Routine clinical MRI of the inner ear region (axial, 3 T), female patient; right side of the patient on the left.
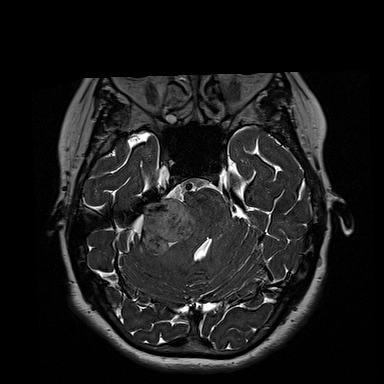
Heavily T2-weighted, slice 58 of 88 (counted upward, 0.5 mm apart).
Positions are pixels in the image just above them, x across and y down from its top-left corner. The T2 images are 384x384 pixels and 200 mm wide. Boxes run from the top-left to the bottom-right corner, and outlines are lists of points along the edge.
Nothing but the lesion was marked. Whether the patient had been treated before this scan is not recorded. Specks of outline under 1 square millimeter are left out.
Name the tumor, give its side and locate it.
There is a right-sided vestibular schwannoma, box {"x1": 134, "y1": 198, "x2": 195, "y2": 257}. It measures 34 x 28 mm on this slice (longest diameter and the width at right angles to it). Its signal is lower than that of CSF on this sequence.
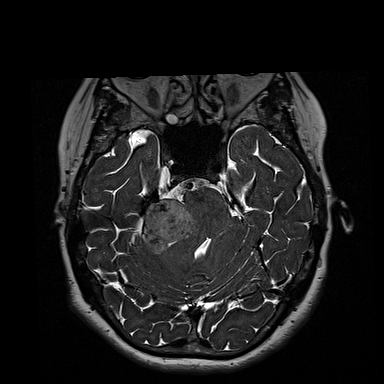
Slice 60 of 88, 1 mm higher.
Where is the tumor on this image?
Schwannoma, box {"x1": 144, "y1": 200, "x2": 194, "y2": 253}. It measures 30 x 27 mm on this slice (longest diameter and the width at right angles to it). Compared with the bright fluid it appears gray.
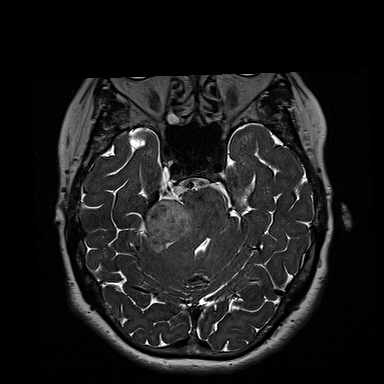
Slice 62 of 88, 1 mm higher.
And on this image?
Schwannoma, box {"x1": 146, "y1": 200, "x2": 193, "y2": 252}. It measures 29 x 24 mm on this slice (longest diameter and the width at right angles to it).
These levels pass through the upper part of the tumor, which is 34 mm tall in all.